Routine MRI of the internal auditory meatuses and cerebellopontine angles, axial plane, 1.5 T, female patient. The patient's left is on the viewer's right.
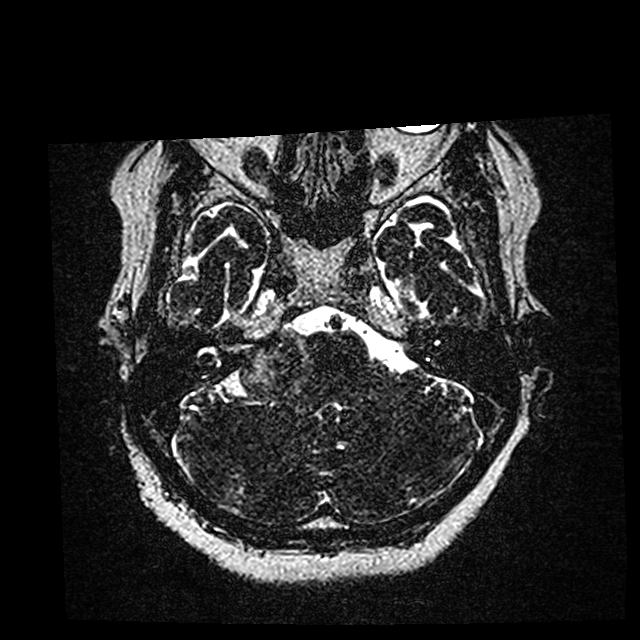
Slice 42 of 72, high-resolution T2-weighted (SPACE) (0.6 mm spacing, numbered from below).
Findings:
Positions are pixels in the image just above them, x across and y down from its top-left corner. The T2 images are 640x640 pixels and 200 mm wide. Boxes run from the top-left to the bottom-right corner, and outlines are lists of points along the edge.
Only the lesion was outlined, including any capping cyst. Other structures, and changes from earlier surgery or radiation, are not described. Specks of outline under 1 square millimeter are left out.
Vestibular schwannoma on the right, box left=239, top=328, right=315, bottom=402. On this slice it is 25 mm along its longest axis and 23 mm across. It is darker than the cerebrospinal fluid.
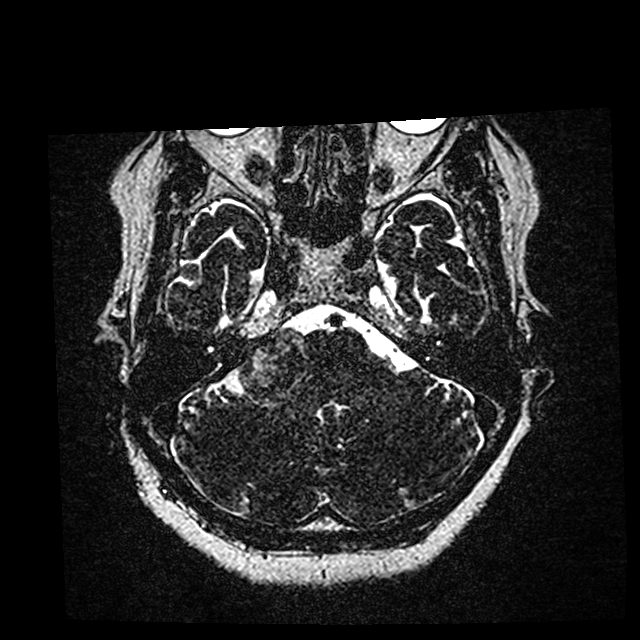
1.2 mm higher: slice 44/72.
Schwannoma, box left=240, top=329, right=317, bottom=403. On this slice it is 26 mm along its longest axis and 21 mm across. Compared with the bright fluid it appears gray.
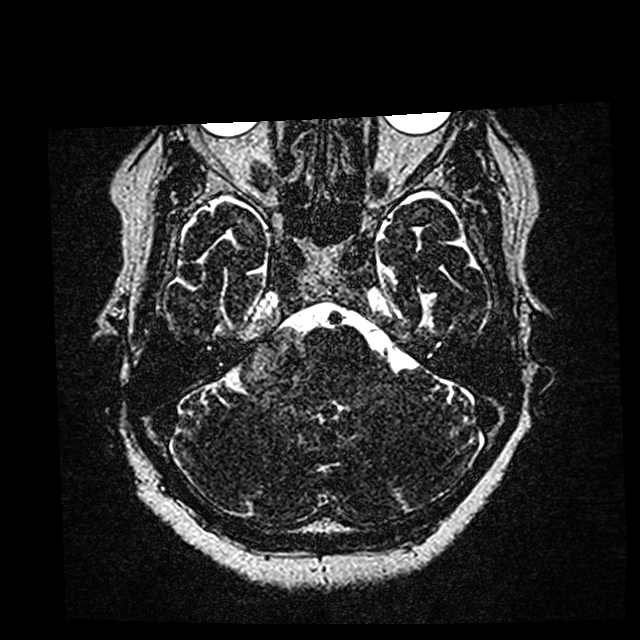
1.2 mm higher: slice 46/72.
Schwannoma, box left=242, top=327, right=314, bottom=406. On this slice it is 26 mm along its longest axis and 22 mm across. Compared with the bright fluid it appears gray.
Summary:
These levels pass through the middle part of a right vestibular schwannoma that spans 20 mm from bottom to top.